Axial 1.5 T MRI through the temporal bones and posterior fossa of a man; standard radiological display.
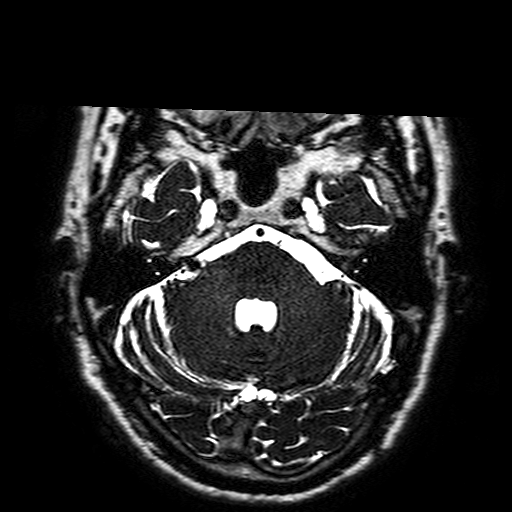
Slice 42 of 60, T2-weighted 3D DRIVE (0.6 mm spacing, numbered from below).
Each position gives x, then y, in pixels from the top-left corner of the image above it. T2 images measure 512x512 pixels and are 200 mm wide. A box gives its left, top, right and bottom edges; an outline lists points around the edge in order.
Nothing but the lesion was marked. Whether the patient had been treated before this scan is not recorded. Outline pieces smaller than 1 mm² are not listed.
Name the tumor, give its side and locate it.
Right vestibular schwannoma: box (x1=187 y1=260 x2=200 y2=271). Longest in-plane diameter 5.7 mm, perpendicular width 5 mm.
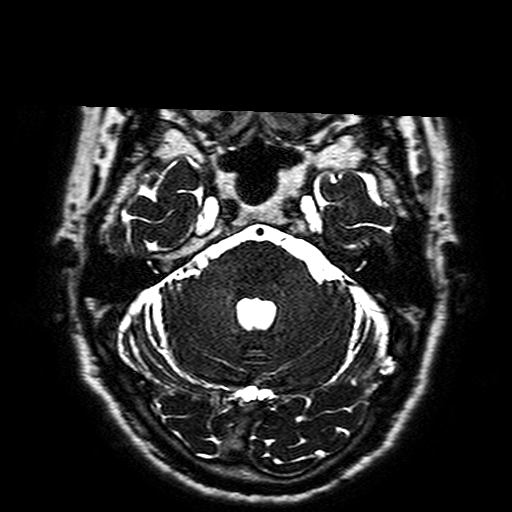
1.2 mm higher: slice 44/60.
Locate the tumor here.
The tumor on this image: box (x1=189 y1=260 x2=198 y2=267). Longest in-plane diameter 4.2 mm, perpendicular width 2.4 mm. This slice clips the upper edge of the tumor.
These levels pass through the upper part of the tumor, which is 7.8 mm tall in all.